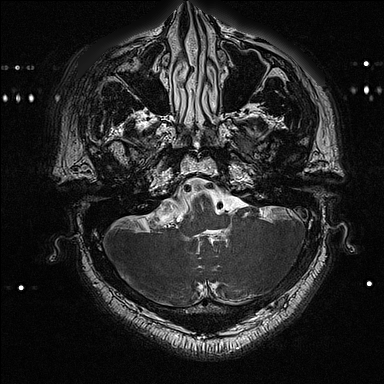
Stereotactic planning MRI (1.5 T), axial, 51-year-old man. Standard radiological display.
Slice 16 of 40, high-resolution T2-weighted (1.5 mm spacing, numbered from below).
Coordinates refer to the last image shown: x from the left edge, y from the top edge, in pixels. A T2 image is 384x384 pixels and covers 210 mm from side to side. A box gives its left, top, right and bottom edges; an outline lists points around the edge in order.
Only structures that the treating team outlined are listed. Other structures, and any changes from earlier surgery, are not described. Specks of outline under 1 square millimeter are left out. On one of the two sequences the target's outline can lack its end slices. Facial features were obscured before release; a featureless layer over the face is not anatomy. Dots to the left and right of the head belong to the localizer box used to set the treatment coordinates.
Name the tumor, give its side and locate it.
There is a right-sided vestibular schwannoma, outline (x=177, y=209), (x=177, y=212), (x=174, y=218), (x=166, y=226), (x=158, y=228), (x=153, y=227), (x=150, y=226), (x=148, y=222), (x=151, y=212), (x=162, y=202), (x=167, y=201), (x=172, y=202). On this slice it is 18 mm along its longest axis and 12 mm across.
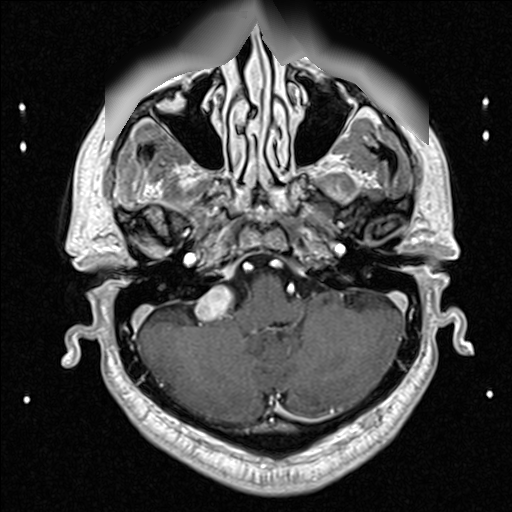
Nearly the same level, T1-weighted with contrast, slice 32/120.
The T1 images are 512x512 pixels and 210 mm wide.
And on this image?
Tumor: outline (x=231, y=293), (x=232, y=299), (x=228, y=308), (x=218, y=318), (x=210, y=321), (x=203, y=320), (x=196, y=315), (x=196, y=308), (x=199, y=301), (x=213, y=288), (x=219, y=286), (x=227, y=288). On this slice it is 17 mm along its longest axis and 11 mm across. Enhancement is strong and mostly uniform.
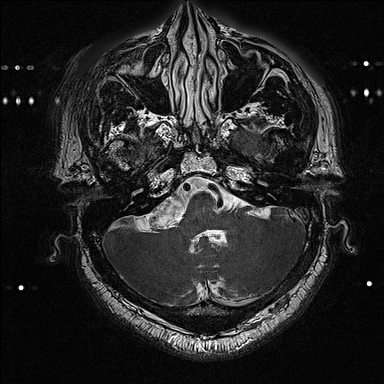
Slice 17 of 40, high-resolution T2-weighted.
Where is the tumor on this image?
Tumor: outline (x=182, y=210), (x=181, y=215), (x=178, y=219), (x=171, y=226), (x=164, y=229), (x=152, y=227), (x=149, y=222), (x=151, y=211), (x=166, y=199), (x=176, y=200). On this slice it is 20 mm along its longest axis and 14 mm across.
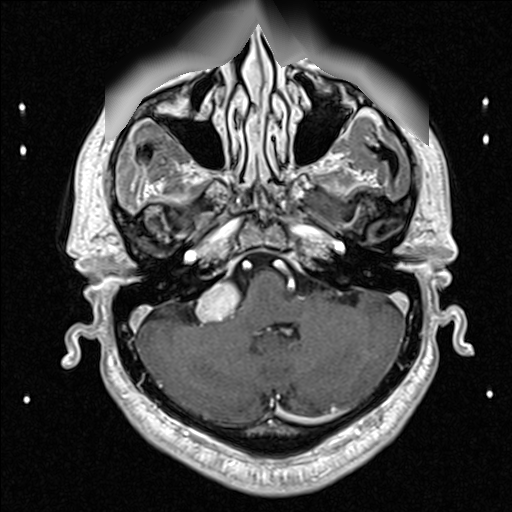
Nearly the same level, T1-weighted with contrast, slice 33/120.
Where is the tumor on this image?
Tumor: outline (x=200, y=320), (x=196, y=312), (x=199, y=300), (x=218, y=283), (x=228, y=284), (x=233, y=286), (x=238, y=295), (x=238, y=301), (x=229, y=314), (x=214, y=321). On this slice it is 19 mm along its longest axis and 13 mm across. Enhancement is strong and mostly uniform.
These levels pass through the lower part of a right vestibular schwannoma that spans 24 mm from bottom to top.